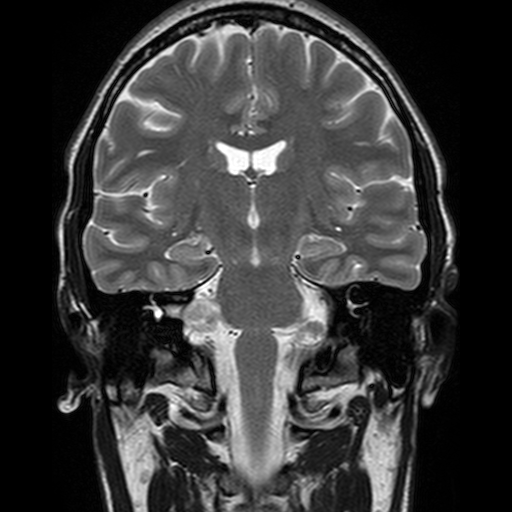
Coronal MRI of the internal auditory canals at 1.5 T in a man, from routine clinical care. The patient's right is on the left of the image.
T2-weighted, slice 19 of 40 (counted from the front, 3 mm apart).
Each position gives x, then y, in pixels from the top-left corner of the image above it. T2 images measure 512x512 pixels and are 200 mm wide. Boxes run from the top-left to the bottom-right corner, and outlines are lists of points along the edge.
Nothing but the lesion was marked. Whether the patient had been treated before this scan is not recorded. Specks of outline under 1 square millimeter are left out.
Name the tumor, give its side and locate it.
Vestibular schwannoma on the right, box {"x1": 180, "y1": 299, "x2": 221, "y2": 333}. Longest in-plane diameter 16 mm, perpendicular width 14 mm.
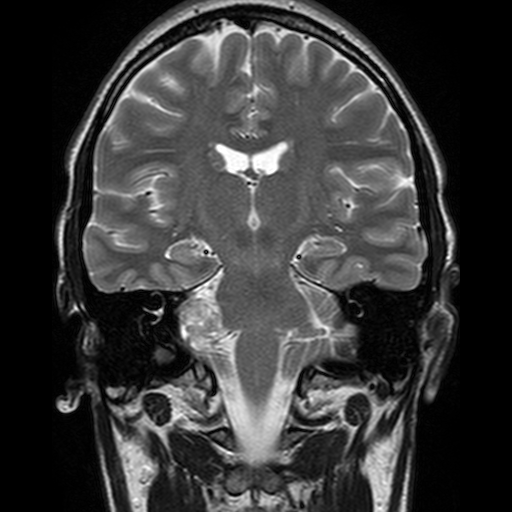
Slice 20 of 40.
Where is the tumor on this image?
The tumor on this image: box {"x1": 179, "y1": 298, "x2": 221, "y2": 336}. Longest in-plane diameter 18 mm, perpendicular width 17 mm.
The tumor is at its largest in this plane on slice 20: 18 x 17 mm. Over all slices it spans 21 mm from front to back, with a volume of 2.7 cm³.